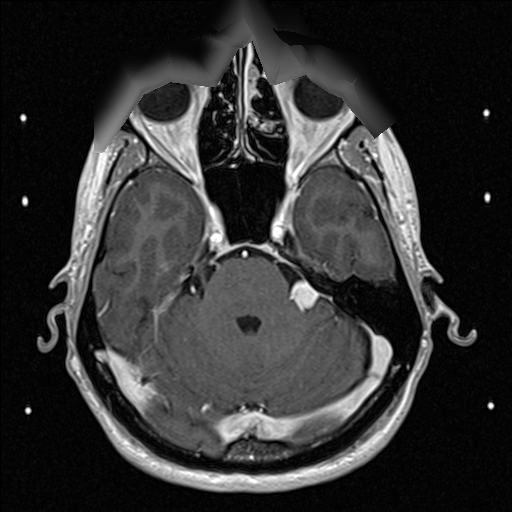
Axial MRI of the head at 1.5 T in a 48-year-old male patient, acquired for Gamma Knife radiosurgery planning. The patient's right is on the left of the image.
T1-weighted with contrast image, slice 41/120 from the bottom; slice spacing 1.5 mm.
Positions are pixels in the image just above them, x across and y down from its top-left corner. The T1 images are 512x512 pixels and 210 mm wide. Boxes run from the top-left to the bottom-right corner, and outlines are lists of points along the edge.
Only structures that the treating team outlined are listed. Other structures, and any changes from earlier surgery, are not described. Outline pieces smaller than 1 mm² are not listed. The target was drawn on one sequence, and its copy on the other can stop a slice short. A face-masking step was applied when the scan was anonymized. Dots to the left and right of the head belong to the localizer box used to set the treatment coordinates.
Vestibular schwannoma (acoustic neuroma) on the left, outline (x=293, y=295), (x=293, y=291), (x=298, y=282), (x=303, y=280), (x=309, y=283), (x=310, y=285), (x=317, y=291), (x=318, y=295), (x=317, y=300), (x=313, y=306), (x=309, y=309), (x=305, y=308), (x=296, y=301). It measures 12 x 10 mm on this slice (longest diameter and the width at right angles to it). Enhancement is strong and mostly uniform.
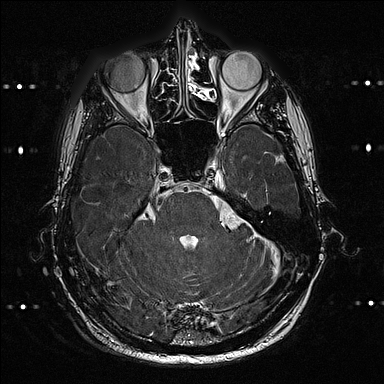
T2-weighted 3D turbo spin-echo image at about the same level (slice 30 of 40).
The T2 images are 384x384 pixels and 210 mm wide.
Tumor: outline (x=240, y=223), (x=236, y=228), (x=232, y=228), (x=225, y=223), (x=223, y=216), (x=228, y=212), (x=232, y=211), (x=239, y=216), (x=240, y=219). It measures 10 x 8.6 mm on this slice (longest diameter and the width at right angles to it).
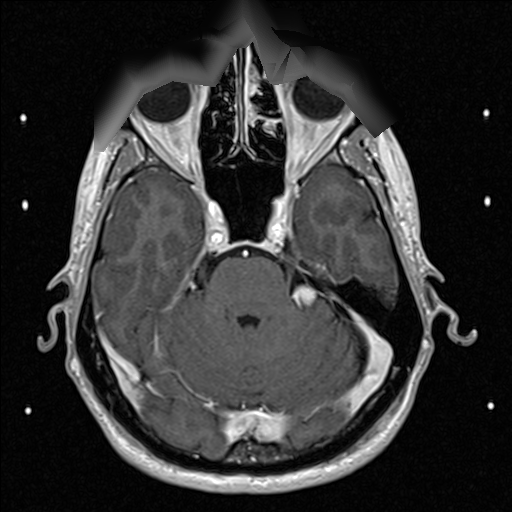
Slice 42 of 120, T1-weighted with contrast.
Tumor: outline (x=296, y=296), (x=296, y=290), (x=303, y=286), (x=309, y=287), (x=314, y=290), (x=316, y=293), (x=316, y=298), (x=311, y=305), (x=304, y=304). It measures 8.7 x 7.3 mm on this slice (longest diameter and the width at right angles to it).
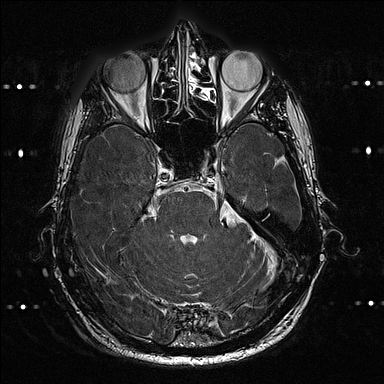
T2-weighted 3D turbo spin-echo image at about the same level (slice 31 of 40).
Tumor: box x1=228, y1=216, x2=238, y2=224. It measures 5.3 x 4.3 mm on this slice (longest diameter and the width at right angles to it).
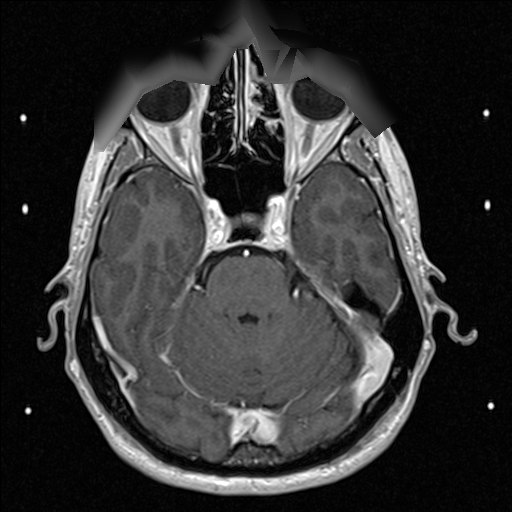
Slice 43 of 120, T1-weighted with contrast.
Tumor: box x1=307, y1=294, x2=312, y2=298. It measures 2.1 x 1.5 mm on this slice (longest diameter and the width at right angles to it). The lesion enhances. This is the highest slice with a tumor outline.
These levels pass through the upper part of a left vestibular schwannoma (acoustic neuroma) that spans 16 mm from bottom to top.